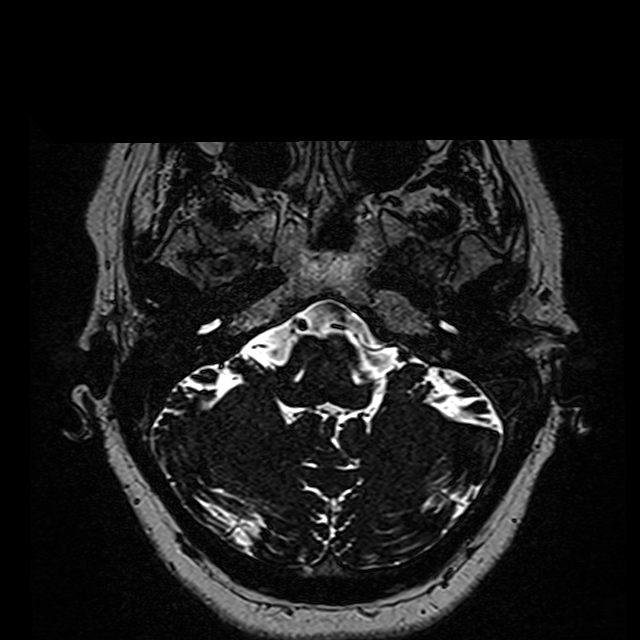
Routine clinical MRI of the inner ear region (axial, 1.5 T), female patient; right side of the patient on the left.
High-resolution T2-weighted (SPACE) image, slice 22/60 from the bottom; slice spacing 0.7 mm.
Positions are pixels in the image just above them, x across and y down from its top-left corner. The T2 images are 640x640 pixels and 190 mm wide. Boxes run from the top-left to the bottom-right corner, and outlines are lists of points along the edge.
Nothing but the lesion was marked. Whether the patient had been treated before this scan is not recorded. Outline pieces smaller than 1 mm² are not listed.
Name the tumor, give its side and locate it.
On the patient's left side there is a vestibular schwannoma: box x1=397, y1=351, x2=413, y2=363. Longest in-plane diameter 5.1 mm, perpendicular width 4 mm. The tumor's outline begins on this slice and continues upward.
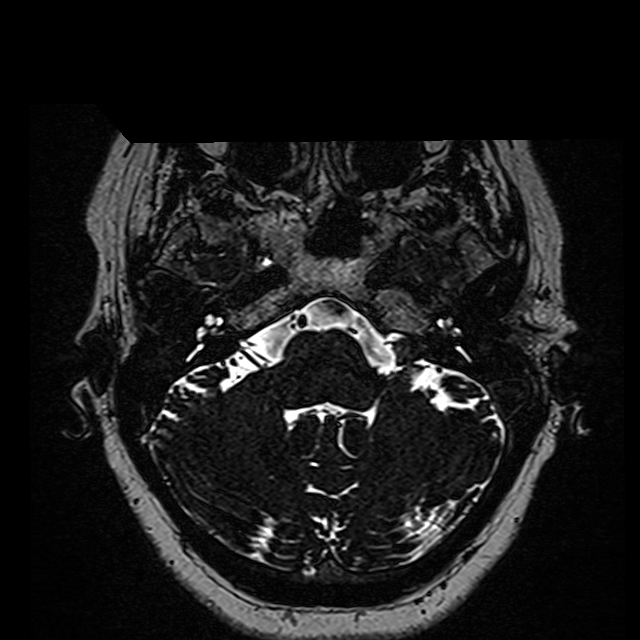
1.4 mm higher: slice 24/60.
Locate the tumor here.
Schwannoma, outline (x=394, y=344), (x=394, y=351), (x=396, y=353), (x=397, y=365), (x=399, y=366), (x=403, y=366), (x=405, y=364), (x=419, y=360), (x=425, y=357), (x=428, y=352), (x=428, y=347), (x=426, y=343), (x=421, y=339), (x=402, y=339). Longest in-plane diameter 11 mm, perpendicular width 8.7 mm. It is darker than the cerebrospinal fluid.
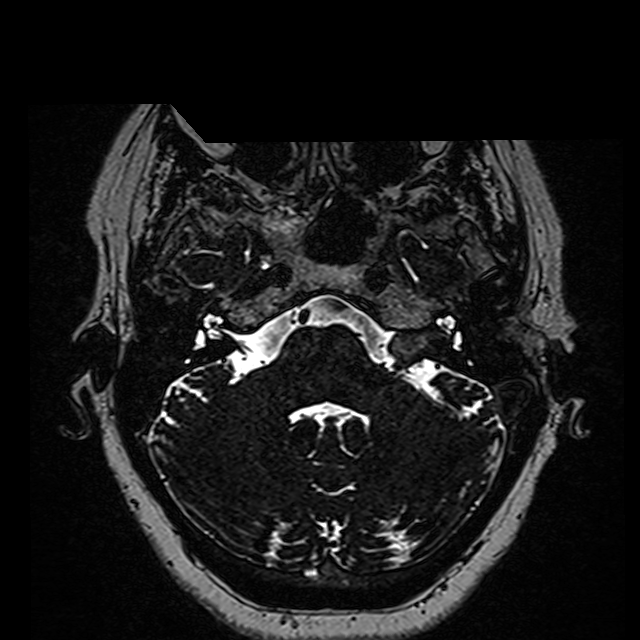
1.4 mm higher: slice 26/60.
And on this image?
Schwannoma, outline (x=446, y=332), (x=440, y=328), (x=436, y=328), (x=423, y=333), (x=395, y=333), (x=390, y=339), (x=388, y=351), (x=395, y=357), (x=394, y=367), (x=396, y=370), (x=402, y=370), (x=418, y=363), (x=426, y=348), (x=435, y=340), (x=447, y=336). Longest in-plane diameter 19 mm, perpendicular width 11 mm.
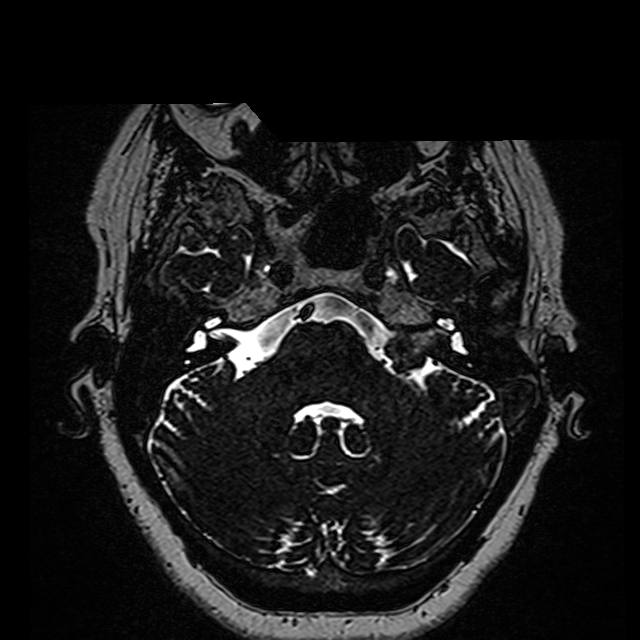
1.4 mm higher: slice 28/60.
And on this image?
Schwannoma, outline (x=371, y=327), (x=369, y=333), (x=371, y=342), (x=393, y=361), (x=393, y=369), (x=398, y=374), (x=422, y=367), (x=435, y=339), (x=433, y=330), (x=402, y=333), (x=386, y=331), (x=379, y=326). Longest in-plane diameter 20 mm, perpendicular width 14 mm.
These levels pass through the lower part of the tumor, which is 15 mm tall in all.